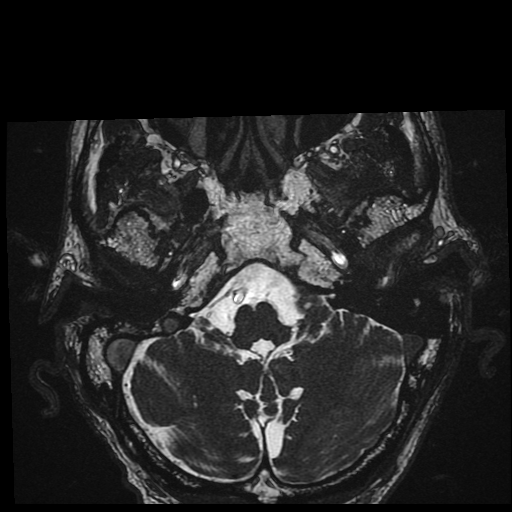
Axial MRI of the internal auditory canals at 1.5 T in a man, from routine clinical care. The patient's right is on the left of the image.
High-resolution T2-weighted (FIESTA) image, slice 17/64 from the bottom; slice spacing 0.5 mm.
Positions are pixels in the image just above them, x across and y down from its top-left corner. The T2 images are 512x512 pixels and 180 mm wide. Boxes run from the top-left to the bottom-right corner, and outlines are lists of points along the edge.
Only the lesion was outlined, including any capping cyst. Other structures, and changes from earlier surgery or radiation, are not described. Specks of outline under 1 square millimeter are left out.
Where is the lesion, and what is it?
There is a left-sided acoustic neuroma (vestibular schwannoma), outline [297, 302], [297, 306], [299, 307], [299, 310], [301, 312], [304, 312], [309, 309], [322, 307], [323, 299], [320, 299], [318, 297], [303, 297], [302, 299], [299, 299]. On this slice it is 9.4 mm along its longest axis and 5.1 mm across. Compared with the bright fluid it appears gray.
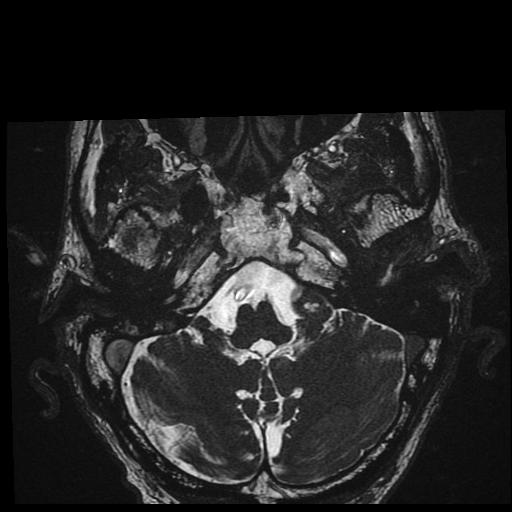
Slice 19 of 64.
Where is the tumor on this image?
The tumor on this image: outline [292, 291], [292, 309], [295, 311], [295, 314], [304, 319], [320, 320], [328, 314], [329, 307], [327, 305], [327, 302], [320, 295], [317, 295], [303, 287], [295, 288]. On this slice it is 15 mm along its longest axis and 10 mm across.
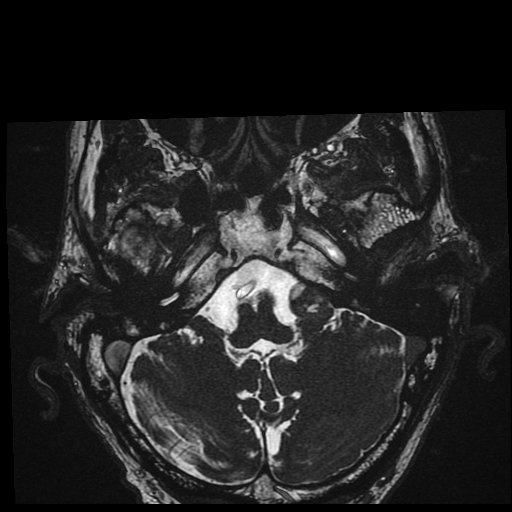
Slice 21 of 64.
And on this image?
The tumor on this image: outline [291, 287], [289, 291], [290, 307], [298, 317], [320, 318], [329, 312], [329, 303], [319, 292], [316, 292], [315, 290], [310, 289], [307, 285], [299, 282]. On this slice it is 16 mm along its longest axis and 11 mm across. Compared with the bright fluid it appears gray.
These levels pass through the lower part of a left acoustic neuroma (vestibular schwannoma) that spans 17 mm from bottom to top.